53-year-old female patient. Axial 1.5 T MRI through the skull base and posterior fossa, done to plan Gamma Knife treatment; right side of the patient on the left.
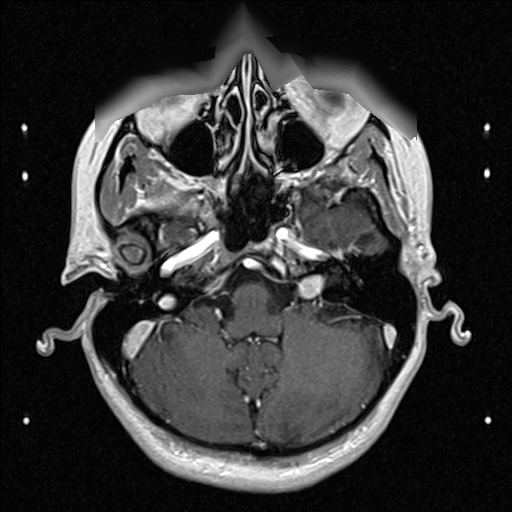
Contrast-enhanced T1-weighted 3D gradient-echo, slice 30 of 120 (counted upward, 1.5 mm apart).
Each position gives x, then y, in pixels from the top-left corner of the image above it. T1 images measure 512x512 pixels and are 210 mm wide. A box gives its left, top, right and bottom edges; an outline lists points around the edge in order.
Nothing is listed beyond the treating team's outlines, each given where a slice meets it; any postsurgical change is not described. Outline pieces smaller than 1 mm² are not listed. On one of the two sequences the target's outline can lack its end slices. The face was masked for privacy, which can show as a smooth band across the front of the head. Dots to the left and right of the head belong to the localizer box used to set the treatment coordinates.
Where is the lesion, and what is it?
On the patient's left side there is a vestibular schwannoma (acoustic neuroma): box x1=298, y1=275, x2=325, y2=299. It measures 13 x 9 mm on this slice (longest diameter and the width at right angles to it). Enhancement is strong and mostly uniform.
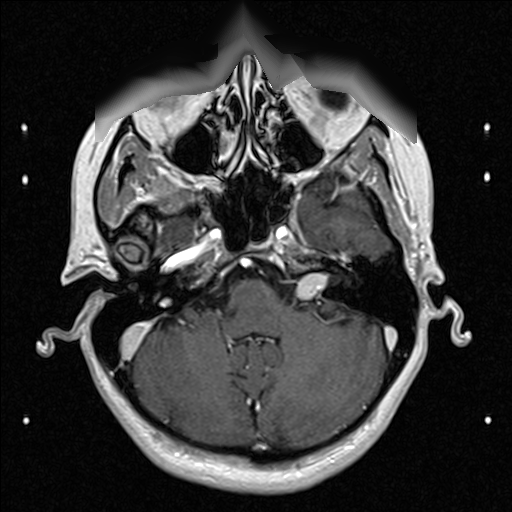
Next slice up, contrast-enhanced T1-weighted 3D gradient-echo (31 of 120).
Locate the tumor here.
Schwannoma, box x1=296, y1=273, x2=329, y2=300. It measures 16 x 9.5 mm on this slice (longest diameter and the width at right angles to it). Enhancement is strong and mostly uniform.
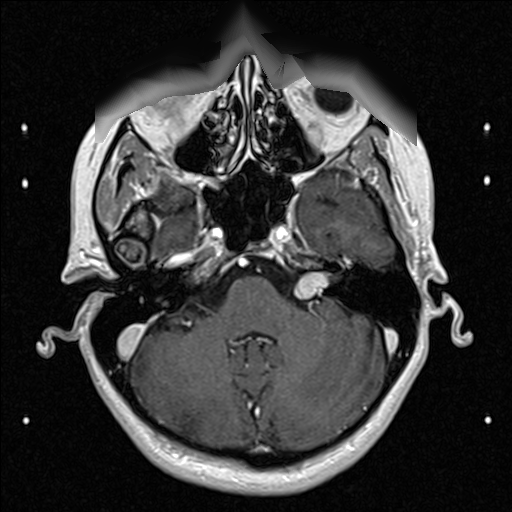
Next slice up, contrast-enhanced T1-weighted 3D gradient-echo (32 of 120).
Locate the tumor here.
Schwannoma, box x1=294, y1=272, x2=329, y2=299. It measures 15 x 9.9 mm on this slice (longest diameter and the width at right angles to it).
The tumor is at its widest on T1 slice 31: 16 x 9.5 mm. Over all slices it is 12 mm tall, with a volume of 0.76 cm³.